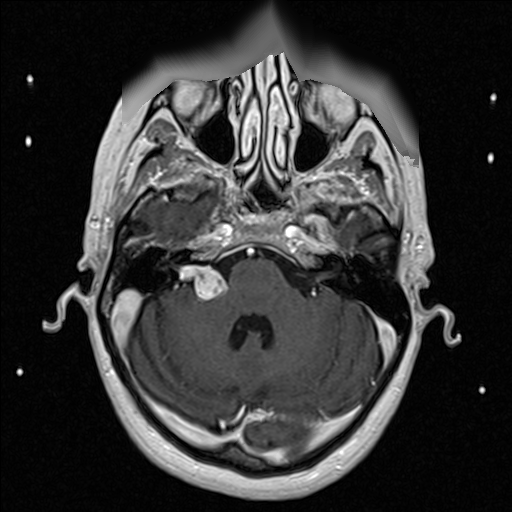
54-year-old female patient. Axial 1.5 T MRI through the skull base and posterior fossa, done to plan Gamma Knife treatment; right side of the patient on the left.
Slice 49 of 120, T1-weighted with contrast (1.5 mm spacing, numbered from below).
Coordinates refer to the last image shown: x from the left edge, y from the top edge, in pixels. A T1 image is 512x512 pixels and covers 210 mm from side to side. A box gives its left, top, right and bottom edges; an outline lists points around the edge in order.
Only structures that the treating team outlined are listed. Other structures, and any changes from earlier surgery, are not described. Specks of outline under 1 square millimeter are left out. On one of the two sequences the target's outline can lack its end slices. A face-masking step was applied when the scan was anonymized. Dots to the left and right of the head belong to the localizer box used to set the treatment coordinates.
Right vestibular schwannoma: outline (224 292), (212 299), (207 301), (202 300), (196 294), (193 279), (191 278), (180 280), (179 273), (180 267), (184 265), (213 268), (218 271), (225 281), (226 286). Longest in-plane diameter 20 mm, perpendicular width 13 mm. It is bright after contrast.
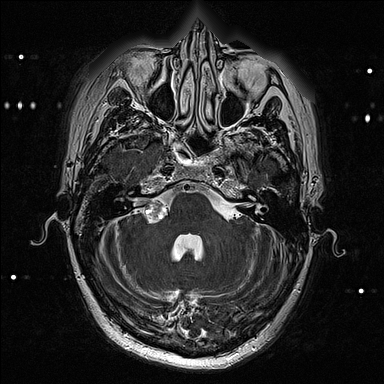
Nearly the same level, high-resolution T2-weighted, slice 10/40.
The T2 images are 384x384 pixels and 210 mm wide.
Schwannoma, outline (167 213), (166 217), (161 221), (153 223), (149 221), (146 218), (143 208), (140 209), (139 203), (140 200), (143 199), (150 200), (153 198), (159 199), (166 206), (168 210). Longest in-plane diameter 17 mm, perpendicular width 13 mm.
Right vestibular schwannoma, 20 x 13 mm at its widest on T1, 16 mm craniocaudally; volume 1.5 cm³.